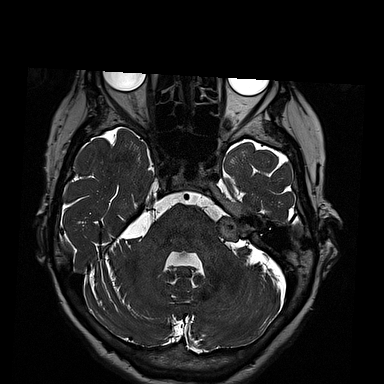
Routine clinical MRI of the inner ear region (axial, 3 T), woman; right side of the patient on the left.
Slice 40 of 60, high-resolution T2-weighted (SPACE) (0.5 mm spacing, numbered from below).
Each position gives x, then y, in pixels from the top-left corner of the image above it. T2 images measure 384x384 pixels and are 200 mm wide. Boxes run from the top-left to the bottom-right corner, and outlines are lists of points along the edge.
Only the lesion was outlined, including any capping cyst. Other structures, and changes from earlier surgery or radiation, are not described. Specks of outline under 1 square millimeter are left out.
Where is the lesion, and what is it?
Left vestibular schwannoma: box left=216, top=216, right=239, bottom=242. On this slice it is 16 mm along its longest axis and 11 mm across. Its signal is lower than that of CSF on this sequence.
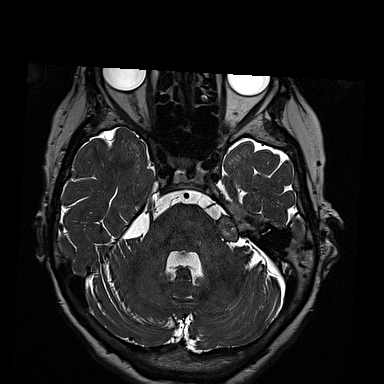
Slice 42 of 60.
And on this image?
Tumor: box left=216, top=216, right=239, bottom=242. On this slice it is 15 mm along its longest axis and 9.7 mm across.
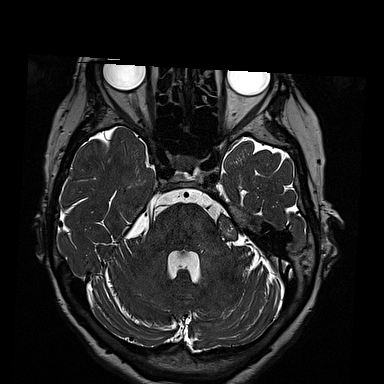
Slice 44 of 60.
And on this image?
Tumor: box left=218, top=215, right=237, bottom=241. On this slice it is 16 mm along its longest axis and 9.3 mm across.
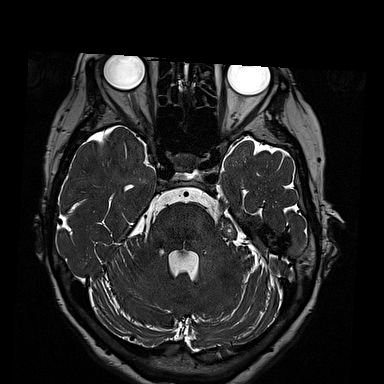
Slice 46 of 60.
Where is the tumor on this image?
Tumor: box left=220, top=216, right=238, bottom=241. On this slice it is 15 mm along its longest axis and 8.7 mm across. Compared with the bright fluid it appears gray.
These levels pass through the upper part of a left vestibular schwannoma that spans 14 mm from bottom to top.